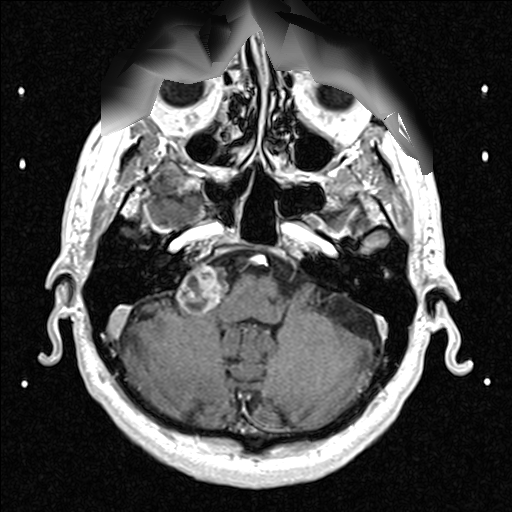
70-year-old man. Axial 1.5 T MRI through the skull base and posterior fossa, done to plan Gamma Knife treatment; right side of the patient on the left.
Slice 31 of 120, contrast-enhanced T1-weighted 3D gradient-echo (1.5 mm spacing, numbered from below).
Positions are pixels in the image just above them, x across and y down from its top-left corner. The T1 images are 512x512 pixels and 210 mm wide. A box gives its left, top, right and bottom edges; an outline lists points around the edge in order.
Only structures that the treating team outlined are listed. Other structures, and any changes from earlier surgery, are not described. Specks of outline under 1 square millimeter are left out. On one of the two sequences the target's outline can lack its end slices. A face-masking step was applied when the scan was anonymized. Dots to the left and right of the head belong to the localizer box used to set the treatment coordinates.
There is a right-sided vestibular schwannoma (acoustic neuroma), box x1=175, y1=264, x2=229, y2=317. It measures 24 x 19 mm on this slice (longest diameter and the width at right angles to it). It enhances unevenly, with darker areas inside.
Cochlea on the right, box x1=158, y1=253, x2=172, y2=264.
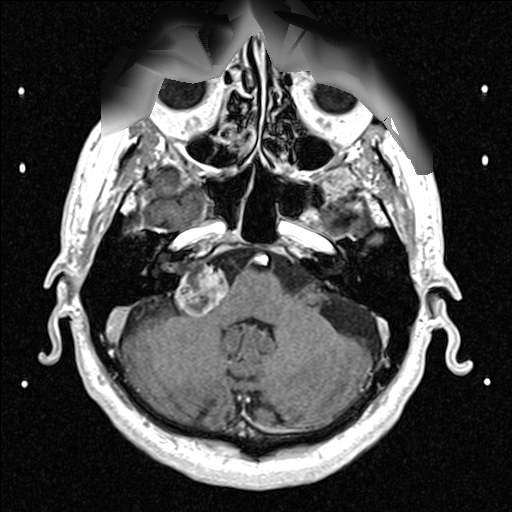
Slice 32 of 120, contrast-enhanced T1-weighted 3D gradient-echo.
Tumor: box x1=170, y1=261, x2=228, y2=318. It measures 26 x 24 mm on this slice (longest diameter and the width at right angles to it). The enhancement is patchy, and part of the lesion stays darker.
Cochlea on the right, box x1=157, y1=252, x2=172, y2=263.
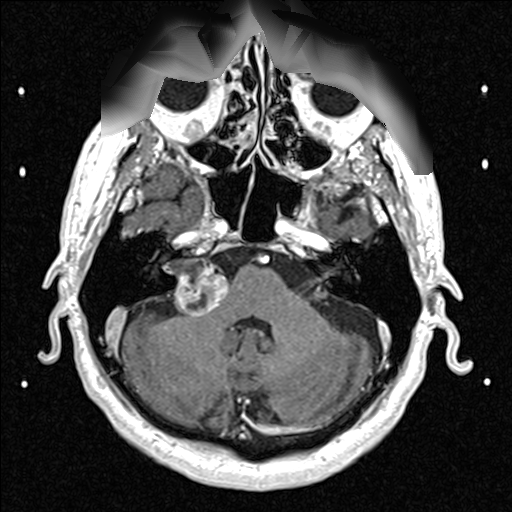
Slice 33 of 120, contrast-enhanced T1-weighted 3D gradient-echo.
Tumor: box x1=169, y1=258, x2=228, y2=317. It measures 27 x 24 mm on this slice (longest diameter and the width at right angles to it). It enhances unevenly, with darker areas inside.
Cochlea on the right, box x1=158, y1=253, x2=172, y2=263.
These levels pass through the lower part of the tumor, which is 28 mm tall in all.
At their closest over all slices, the outlines of the tumor and the cochlea are 1.3 mm apart.